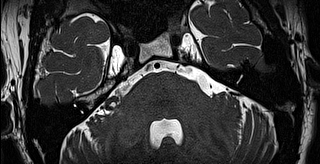
Routine clinical MRI of the inner ear region (axial, 3 T), male patient; right side of the patient on the left.
High-resolution T2-weighted (SPACE) image, slice 53/80 from the bottom; slice spacing 0.5 mm.
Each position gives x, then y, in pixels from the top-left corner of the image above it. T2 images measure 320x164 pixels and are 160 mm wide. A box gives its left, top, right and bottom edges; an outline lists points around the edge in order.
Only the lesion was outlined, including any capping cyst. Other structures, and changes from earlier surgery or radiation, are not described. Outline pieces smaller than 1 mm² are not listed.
Right vestibular schwannoma (acoustic neuroma): box (x1=105 y1=96 x2=120 y2=111). On this slice it is 9.2 mm along its longest axis and 8.2 mm across.
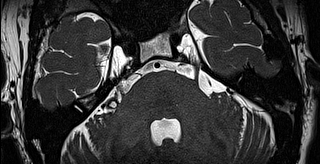
Slice 55 of 80.
Tumor: box (x1=106 y1=97 x2=118 y2=110). On this slice it is 6.9 mm along its longest axis and 6.2 mm across.
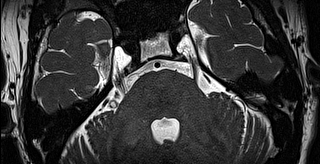
Slice 57 of 80.
Tumor: box (x1=110 y1=100 x2=118 y2=108). On this slice it is 4.4 mm along its longest axis and 4.2 mm across.
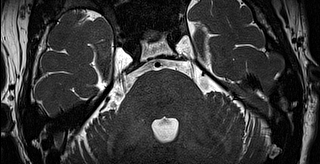
Slice 59 of 80.
Tumor: box (x1=111 y1=101 x2=117 y2=108). On this slice it is 3.9 mm along its longest axis and 3.1 mm across.
These levels pass through the upper part of the tumor, which is 12 mm tall in all.